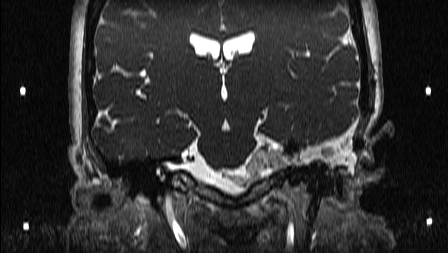
54-year-old female patient. Coronal views rebuilt from the axial 3D planning MRI (1.5 T), patient's right on the left.
Coronal view 1/3 (anterior first), thin-slice T2-weighted CISS.
FINDINGS:
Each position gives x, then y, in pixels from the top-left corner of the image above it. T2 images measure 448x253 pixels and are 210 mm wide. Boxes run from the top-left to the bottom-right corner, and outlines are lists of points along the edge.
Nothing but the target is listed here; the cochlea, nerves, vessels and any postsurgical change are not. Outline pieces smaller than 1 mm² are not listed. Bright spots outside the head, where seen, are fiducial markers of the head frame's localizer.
On the patient's left side there is an acoustic neuroma (vestibular schwannoma): box {"x1": 245, "y1": 148, "x2": 295, "y2": 177}. Transverse 23 mm, craniocaudal 14 mm in this plane. Compared with the bright fluid it appears gray.
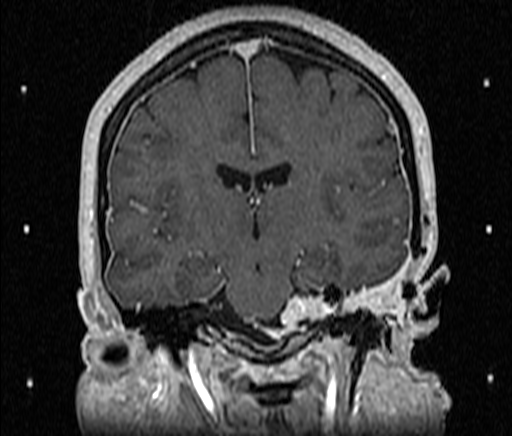
The same plane, post-gadolinium T1-weighted.
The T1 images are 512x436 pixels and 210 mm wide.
Tumor: box {"x1": 280, "y1": 294, "x2": 337, "y2": 328}. Transverse 23 mm, craniocaudal 14 mm in this plane. It enhances and is brighter than brain.
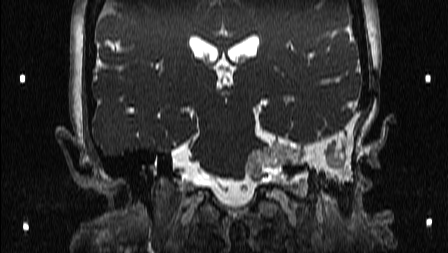
Coronal view 2/3 (anterior first), thin-slice T2-weighted CISS.
Tumor: box {"x1": 244, "y1": 142, "x2": 300, "y2": 183}. Transverse 26 mm, craniocaudal 19 mm in this plane. Compared with the bright fluid it appears gray.
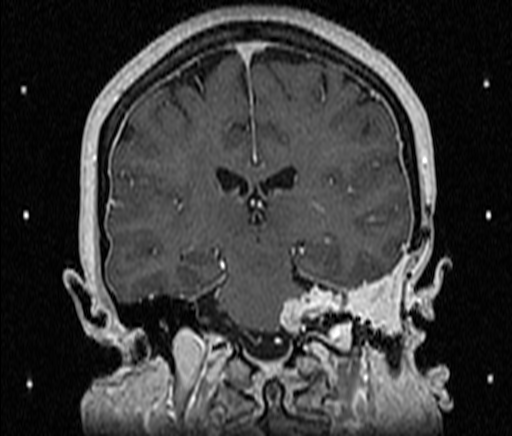
The same plane, post-gadolinium T1-weighted.
Tumor: box {"x1": 279, "y1": 288, "x2": 343, "y2": 335}. Transverse 26 mm, craniocaudal 19 mm in this plane.
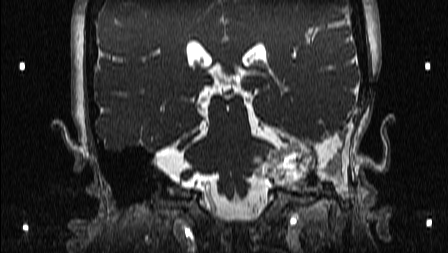
Coronal view 3/3 (anterior first), thin-slice T2-weighted CISS.
Tumor: 2 parts, box {"x1": 252, "y1": 145, "x2": 303, "y2": 171}; box {"x1": 250, "y1": 168, "x2": 261, "y2": 179}.
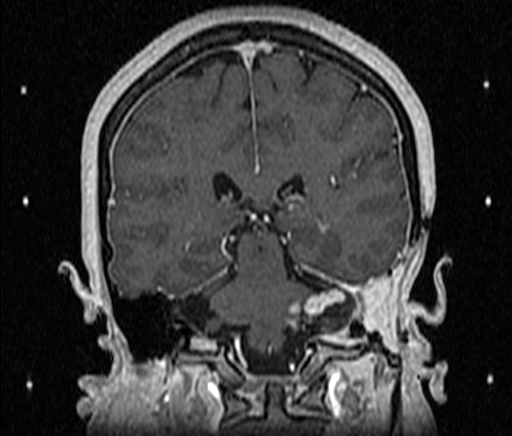
The same plane, post-gadolinium T1-weighted.
Tumor: 2 parts, box {"x1": 288, "y1": 291, "x2": 346, "y2": 321}; box {"x1": 285, "y1": 318, "x2": 299, "y2": 330}. The enhancement is patchy, and part of the lesion stays darker.
Impression:
Overall extent on T1: 28 mm transverse, 25 mm anteroposterior, 20 mm craniocaudal. Volume 4.2 cm³.